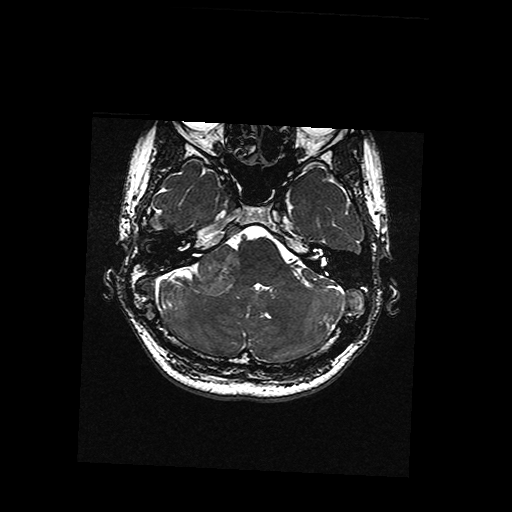
Axial 1.5 T MRI through the temporal bones and posterior fossa of a man; standard radiological display.
High-resolution T2-weighted (FIESTA) image, slice 87/144 from the bottom; slice spacing 0.4 mm.
FINDINGS:
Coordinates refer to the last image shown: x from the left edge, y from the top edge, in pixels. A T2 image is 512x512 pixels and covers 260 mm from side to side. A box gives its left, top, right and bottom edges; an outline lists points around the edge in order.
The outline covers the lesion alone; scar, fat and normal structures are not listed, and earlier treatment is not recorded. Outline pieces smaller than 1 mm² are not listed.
On the patient's right side there is a vestibular schwannoma: box {"x1": 193, "y1": 244, "x2": 240, "y2": 294}. Longest in-plane diameter 29 mm, perpendicular width 22 mm. Compared with the bright fluid it appears gray.
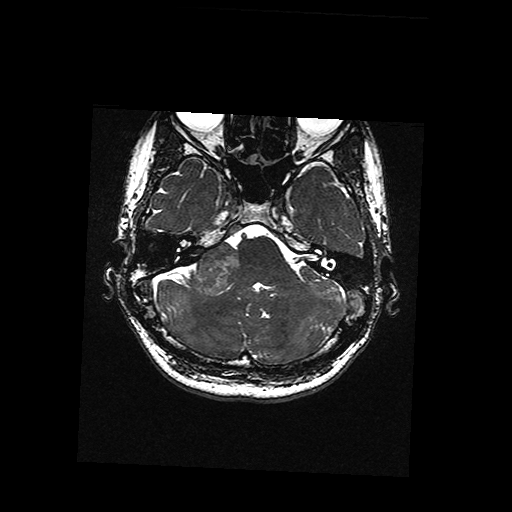
Slice 90 of 144, 1.2 mm higher.
Schwannoma, box {"x1": 191, "y1": 243, "x2": 239, "y2": 296}. Longest in-plane diameter 29 mm, perpendicular width 26 mm.
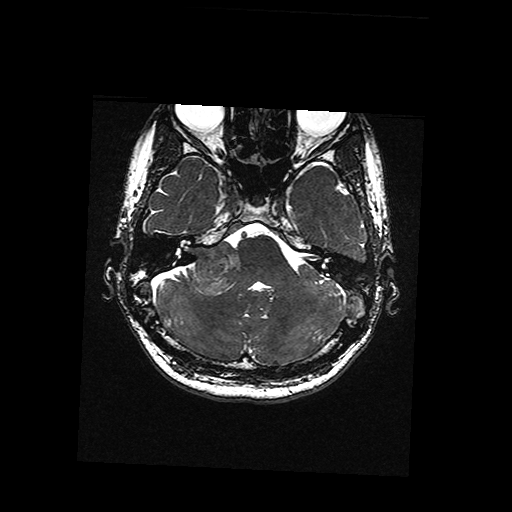
Slice 93 of 144, 1.2 mm higher.
Schwannoma, box {"x1": 190, "y1": 242, "x2": 243, "y2": 296}. Longest in-plane diameter 30 mm, perpendicular width 29 mm.
Summary:
These levels pass through the middle part of a right vestibular schwannoma that spans 24 mm from bottom to top.